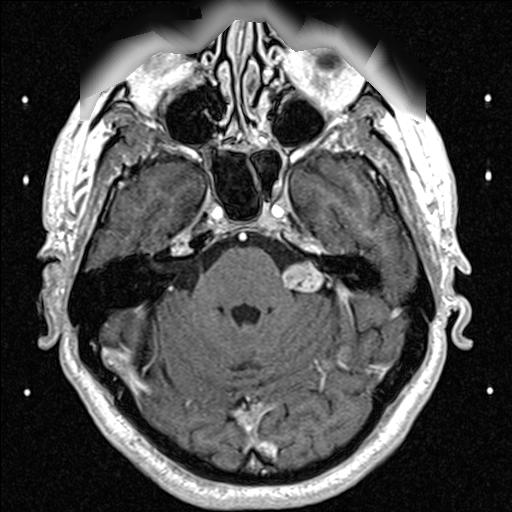
MRI through the posterior fossa, axial plane, 1.5 T. 65-year-old man; planning study for stereotactic radiosurgery. Anterior is up and the patient's left is on the viewer's right.
Post-gadolinium T1-weighted image, slice 40/120 from the bottom; slice spacing 1.5 mm.
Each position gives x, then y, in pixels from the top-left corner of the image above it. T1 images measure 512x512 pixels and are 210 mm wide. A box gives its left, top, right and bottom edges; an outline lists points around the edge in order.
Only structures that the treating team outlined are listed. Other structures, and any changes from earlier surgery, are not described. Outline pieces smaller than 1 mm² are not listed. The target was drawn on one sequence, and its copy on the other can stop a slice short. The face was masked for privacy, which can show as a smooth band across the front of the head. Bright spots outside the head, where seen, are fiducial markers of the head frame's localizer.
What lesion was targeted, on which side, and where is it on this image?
Vestibular schwannoma (acoustic neuroma) on the left, box {"left": 281, "top": 261, "right": 325, "bottom": 293}. Longest in-plane diameter 18 mm, perpendicular width 13 mm. The lesion enhances.
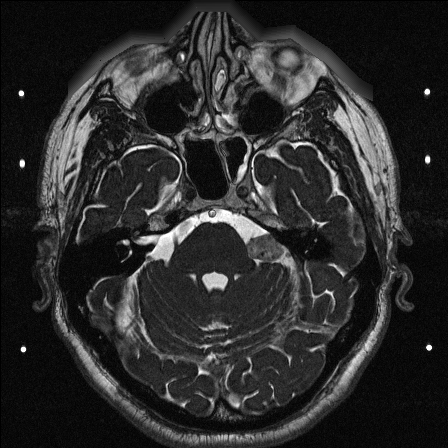
The matching CISS slice (33 of 80).
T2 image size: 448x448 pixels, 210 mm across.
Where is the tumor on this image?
Schwannoma, box {"left": 246, "top": 234, "right": 284, "bottom": 262}. Longest in-plane diameter 18 mm, perpendicular width 13 mm. Compared with the bright fluid it appears gray.
This level passes through the middle part of a left vestibular schwannoma (acoustic neuroma) that spans 16 mm from bottom to top.